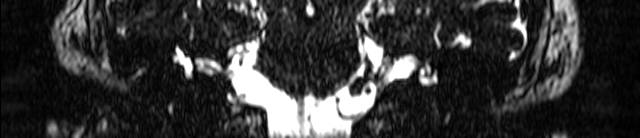
Routine clinical MRI of the inner ear region (coronal, 1.5 T), man; right side of the patient on the left. The slices were reformatted from a 3D acquisition.
Slice 31 of 60, T2-weighted (0.4 mm spacing, numbered from anterior to posterior).
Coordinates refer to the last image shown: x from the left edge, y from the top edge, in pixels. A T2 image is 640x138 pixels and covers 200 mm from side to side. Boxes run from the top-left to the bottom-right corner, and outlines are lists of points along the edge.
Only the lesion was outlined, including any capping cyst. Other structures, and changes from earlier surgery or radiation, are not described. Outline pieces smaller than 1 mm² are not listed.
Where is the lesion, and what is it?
There is a left-sided vestibular schwannoma, 2 parts, outline [383,74], [365,73], [364,77], [357,78], [350,87], [351,97], [360,97], [363,93], [366,97], [369,97], [370,88], [367,83], [369,81], [376,82], [378,84], [377,91], [380,94], [383,90]; box {"left": 381, "top": 58, "right": 397, "bottom": 69}.
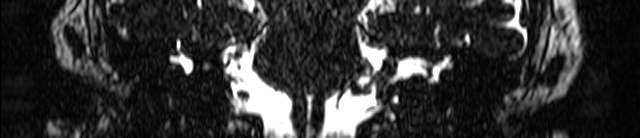
Slice 34 of 60, 1.2 mm further back.
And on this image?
Tumor: outline [399,59], [386,58], [381,70], [371,75], [372,79], [368,85], [360,88], [356,83], [352,83], [352,97], [370,97], [371,88], [374,85], [377,87], [376,94], [386,93], [388,84], [395,82]. It measures 19 x 9.1 mm on this slice (longest diameter and the width at right angles to it).
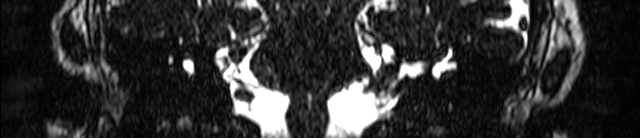
Slice 37 of 60, 1.2 mm further back.
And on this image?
Tumor: outline [398,58], [393,58], [391,63], [381,65], [378,75], [374,78], [374,80], [369,81], [368,85], [365,87], [366,92], [373,92], [375,94], [388,94], [389,83], [399,82], [398,73], [400,70], [400,64], [398,62]. It measures 14 x 7.7 mm on this slice (longest diameter and the width at right angles to it). It is darker than the cerebrospinal fluid.
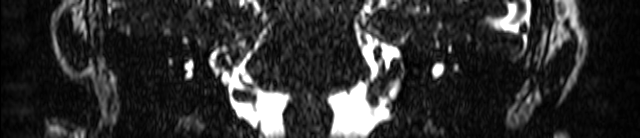
Slice 40 of 60, 1.2 mm further back.
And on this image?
Tumor: outline [400,57], [394,57], [389,66], [386,64], [380,65], [376,81], [368,85], [368,97], [371,105], [378,104], [378,98], [380,96], [387,97], [392,83], [400,82], [400,80], [395,77], [401,69]. It measures 18 x 8 mm on this slice (longest diameter and the width at right angles to it). It is darker than the cerebrospinal fluid.
These levels pass through the middle part of a left vestibular schwannoma that spans 15 mm from front to back.